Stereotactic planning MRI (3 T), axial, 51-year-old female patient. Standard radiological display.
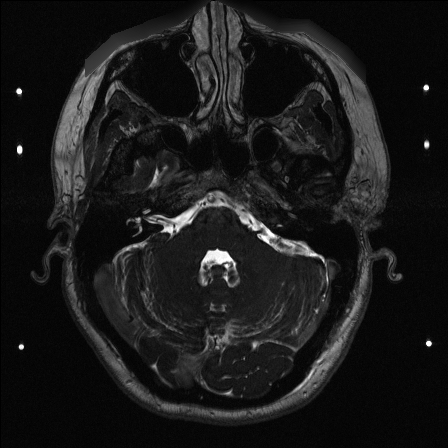
Thin-slice T2-weighted CISS image, slice 29/80 from the bottom; slice spacing 1.5 mm.
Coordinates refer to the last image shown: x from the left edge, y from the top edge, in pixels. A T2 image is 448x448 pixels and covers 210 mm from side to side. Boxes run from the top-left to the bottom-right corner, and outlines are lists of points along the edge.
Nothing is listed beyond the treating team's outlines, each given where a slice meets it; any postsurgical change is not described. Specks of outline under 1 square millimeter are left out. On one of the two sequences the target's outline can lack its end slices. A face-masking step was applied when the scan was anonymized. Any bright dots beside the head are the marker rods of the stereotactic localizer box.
The left cochlea: box x1=290, y1=214, x2=295, y2=218.
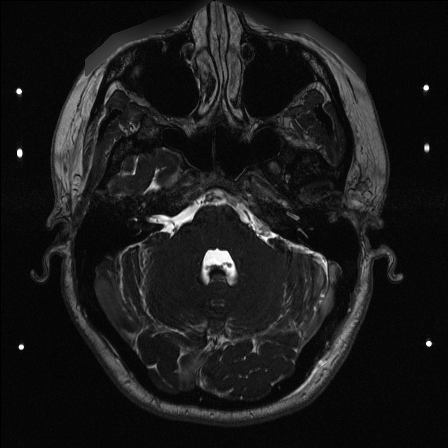
Next slice up, thin-slice T2-weighted CISS (30 of 80).
On the patient's left side there is a vestibular schwannoma: box x1=256, y1=225, x2=269, y2=236. Longest in-plane diameter 6.7 mm, perpendicular width 4.1 mm.
The left cochlea: box x1=286, y1=212, x2=299, y2=220.
These levels pass through the lower part of the tumor, which is 12 mm tall in all.
The shortest distance from the tumor to the cochlea, over all slices, is 2.6 mm.